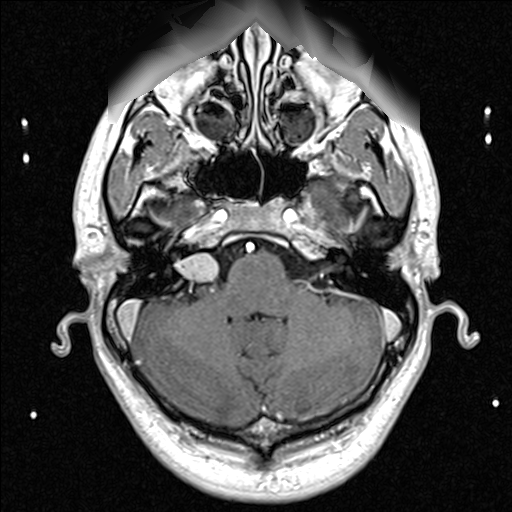
Axial MRI of the head at 1.5 T in a 32-year-old male patient, acquired for Gamma Knife radiosurgery planning. The patient's right is on the left of the image.
Contrast-enhanced T1-weighted image, slice 30/120 from the bottom; slice spacing 1.5 mm.
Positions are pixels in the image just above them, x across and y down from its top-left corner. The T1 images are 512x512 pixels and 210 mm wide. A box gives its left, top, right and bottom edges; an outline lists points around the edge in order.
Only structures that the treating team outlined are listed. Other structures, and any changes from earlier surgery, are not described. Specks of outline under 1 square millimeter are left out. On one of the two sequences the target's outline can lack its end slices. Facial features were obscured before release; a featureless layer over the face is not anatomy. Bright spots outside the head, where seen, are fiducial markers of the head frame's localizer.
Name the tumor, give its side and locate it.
On the patient's right side there is a vestibular schwannoma (acoustic neuroma): outline (219 268), (217 277), (206 282), (187 279), (174 266), (176 262), (201 253), (210 255), (217 262). Longest in-plane diameter 19 mm, perpendicular width 12 mm. It enhances strongly and fairly evenly.
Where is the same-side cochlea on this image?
The right cochlea: box {"x1": 171, "y1": 253, "x2": 182, "y2": 261}.
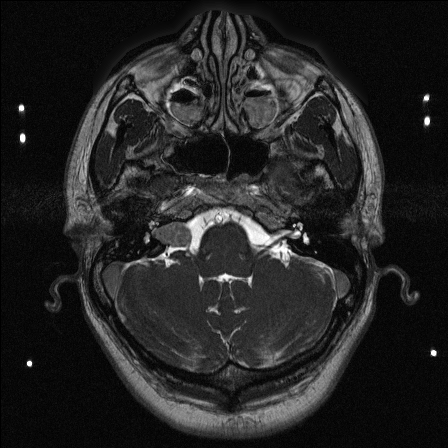
High-resolution T2-weighted (CISS) image at about the same level (slice 18 of 80).
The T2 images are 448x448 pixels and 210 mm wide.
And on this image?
The tumor on this image: outline (191 235), (190 240), (187 244), (181 247), (173 246), (162 242), (156 236), (153 232), (155 229), (171 223), (181 223), (189 230). Longest in-plane diameter 18 mm, perpendicular width 11 mm. Compared with the bright fluid it appears gray.
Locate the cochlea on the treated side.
The right cochlea: box {"x1": 149, "y1": 220, "x2": 159, "y2": 229}.
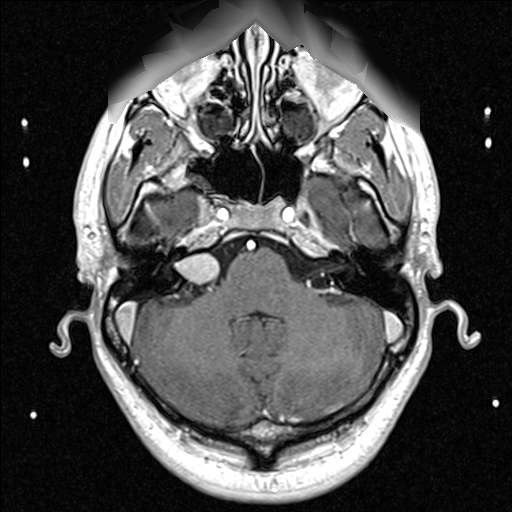
Slice 31 of 120, contrast-enhanced T1-weighted.
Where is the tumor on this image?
The tumor on this image: outline (219 272), (215 279), (202 284), (197 284), (184 277), (174 265), (176 262), (187 258), (206 253), (210 254), (217 260), (219 266). Longest in-plane diameter 19 mm, perpendicular width 13 mm.
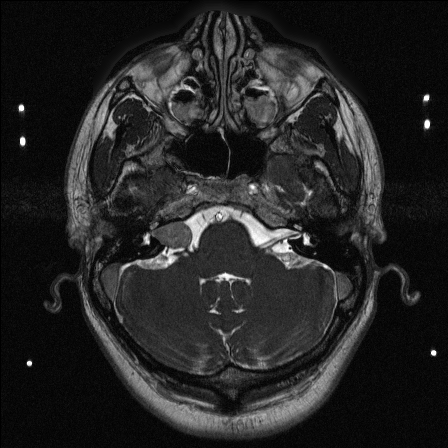
High-resolution T2-weighted (CISS) image at about the same level (slice 19 of 80).
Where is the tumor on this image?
The tumor on this image: outline (192 235), (188 244), (178 248), (172 248), (162 243), (154 235), (152 232), (154 230), (168 224), (181 222), (189 228). Longest in-plane diameter 19 mm, perpendicular width 12 mm.
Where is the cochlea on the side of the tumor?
The right cochlea: box {"x1": 150, "y1": 222, "x2": 159, "y2": 229}.
The tumor is at its widest on T1 slice 31: 19 x 13 mm. Over all slices it is 16 mm tall, with a volume of 1.5 cm³.
Over all slices, the tumor's outline comes within 1 mm of the cochlea's.